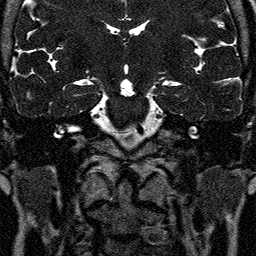
Coronal MRI of the internal auditory canals at 1 T in a woman, from routine clinical care. The patient's right is on the left of the image.
Slice 8 of 30, T2-weighted (0.7 mm spacing, numbered from anterior to posterior).
Findings:
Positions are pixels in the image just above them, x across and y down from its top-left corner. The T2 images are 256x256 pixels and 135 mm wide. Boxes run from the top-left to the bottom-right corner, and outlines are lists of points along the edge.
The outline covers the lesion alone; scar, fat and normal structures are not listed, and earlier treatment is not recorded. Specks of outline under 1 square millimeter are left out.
Left vestibular schwannoma: box x1=180, y1=131, x2=188, y2=132. Longest in-plane diameter 4.2 mm, perpendicular width 2.9 mm. This slice clips the front edge of the tumor.
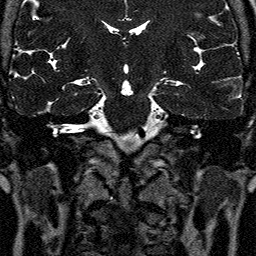
1.4 mm further back: slice 10/30.
Schwannoma, outline (x=173, y=127), (x=174, y=132), (x=179, y=133), (x=179, y=134), (x=189, y=134), (x=190, y=130), (x=192, y=130), (x=192, y=129), (x=189, y=129), (x=189, y=126). Longest in-plane diameter 10 mm, perpendicular width 4.9 mm. Compared with the bright fluid it appears gray.
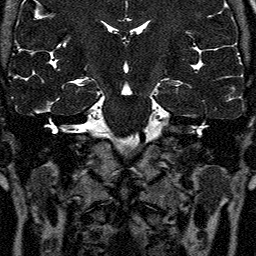
1.4 mm further back: slice 12/30.
Schwannoma, outline (x=163, y=129), (x=165, y=131), (x=165, y=134), (x=168, y=134), (x=168, y=133), (x=172, y=133), (x=172, y=134), (x=189, y=134), (x=190, y=130), (x=192, y=130), (x=190, y=129), (x=190, y=126), (x=173, y=126), (x=173, y=125), (x=164, y=126), (x=164, y=129). Longest in-plane diameter 15 mm, perpendicular width 4.8 mm.
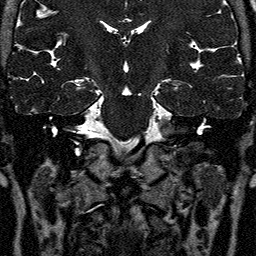
1.4 mm further back: slice 14/30.
Schwannoma, outline (x=156, y=121), (x=161, y=127), (x=161, y=134), (x=163, y=135), (x=163, y=138), (x=171, y=136), (x=171, y=134), (x=186, y=134), (x=189, y=130), (x=191, y=130), (x=189, y=126), (x=174, y=126), (x=171, y=125), (x=171, y=123), (x=168, y=121). Longest in-plane diameter 19 mm, perpendicular width 9.4 mm.
Impression:
These levels pass through the front part of the tumor, which measures 13 mm from front to back in all.